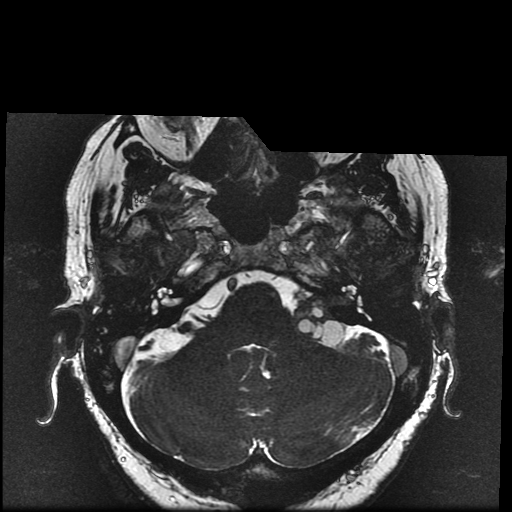
Axial 1.5 T MRI through the temporal bones and posterior fossa of a woman; standard radiological display.
High-resolution T2-weighted (FIESTA), slice 24 of 64 (counted upward, 0.5 mm apart).
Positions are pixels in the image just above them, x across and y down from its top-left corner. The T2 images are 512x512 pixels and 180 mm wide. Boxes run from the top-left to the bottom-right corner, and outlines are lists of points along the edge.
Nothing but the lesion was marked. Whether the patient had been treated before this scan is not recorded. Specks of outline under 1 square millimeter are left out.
Vestibular schwannoma (acoustic neuroma) on the left, box (x1=294 y1=291 x2=348 y2=346). On this slice it is 24 mm along its longest axis and 21 mm across.
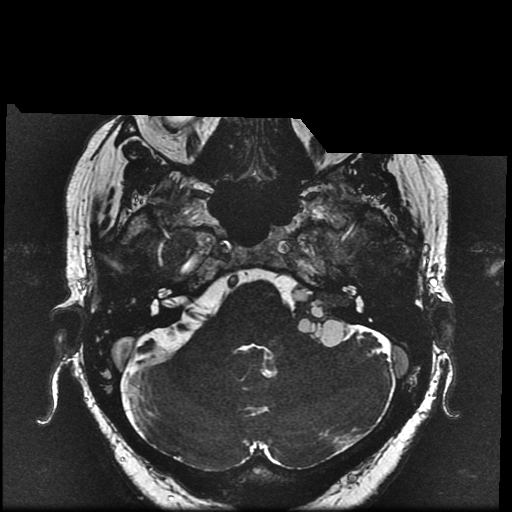
Slice 26 of 64, 1 mm higher.
Tumor: box (x1=294 y1=286 x2=352 y2=348). On this slice it is 26 mm along its longest axis and 21 mm across.
These levels pass through the middle part of the tumor, which is 23 mm tall in all.